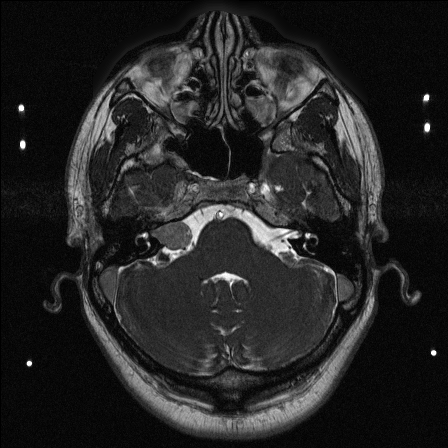
Axial MRI of the head at 1.5 T in a 32-year-old male patient, acquired for Gamma Knife radiosurgery planning. The patient's right is on the left of the image.
Heavily T2-weighted 3D CISS image, slice 20/80 from the bottom; slice spacing 1.5 mm.
FINDINGS:
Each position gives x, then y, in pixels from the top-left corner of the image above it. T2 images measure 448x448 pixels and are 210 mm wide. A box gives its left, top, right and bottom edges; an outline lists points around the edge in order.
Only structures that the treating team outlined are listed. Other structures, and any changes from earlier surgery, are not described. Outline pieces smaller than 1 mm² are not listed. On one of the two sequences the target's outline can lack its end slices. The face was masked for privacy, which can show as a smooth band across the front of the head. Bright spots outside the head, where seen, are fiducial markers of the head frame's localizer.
On the patient's right side there is a vestibular schwannoma: outline [192, 235], [189, 245], [174, 250], [169, 248], [161, 242], [154, 233], [154, 230], [162, 226], [177, 222], [182, 223], [190, 229]. It measures 18 x 13 mm on this slice (longest diameter and the width at right angles to it). Its signal is lower than that of CSF on this sequence.
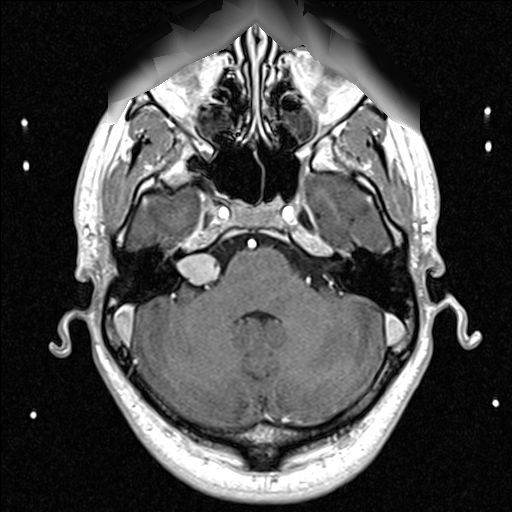
Contrast-enhanced T1-weighted 3D gradient-echo image at about the same level (slice 32 of 120).
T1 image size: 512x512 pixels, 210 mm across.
Tumor: outline [177, 267], [177, 263], [185, 257], [200, 254], [208, 254], [217, 261], [220, 268], [218, 278], [216, 280], [200, 285], [193, 284], [189, 278], [184, 276]. It measures 18 x 13 mm on this slice (longest diameter and the width at right angles to it). It enhances and is brighter than brain.
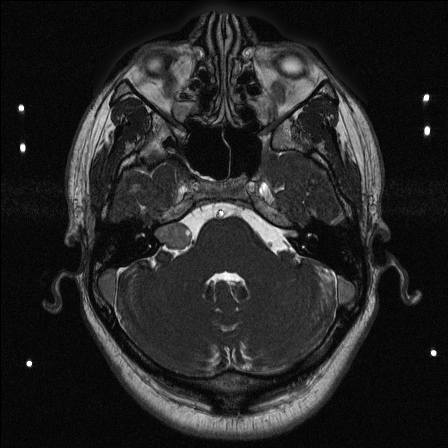
Next slice up, heavily T2-weighted 3D CISS (21 of 80).
Tumor: outline [192, 234], [190, 244], [182, 249], [171, 249], [167, 247], [165, 244], [160, 241], [156, 234], [156, 231], [160, 228], [176, 223], [181, 223], [186, 226], [191, 230]. It measures 17 x 12 mm on this slice (longest diameter and the width at right angles to it). Its signal is lower than that of CSF on this sequence.
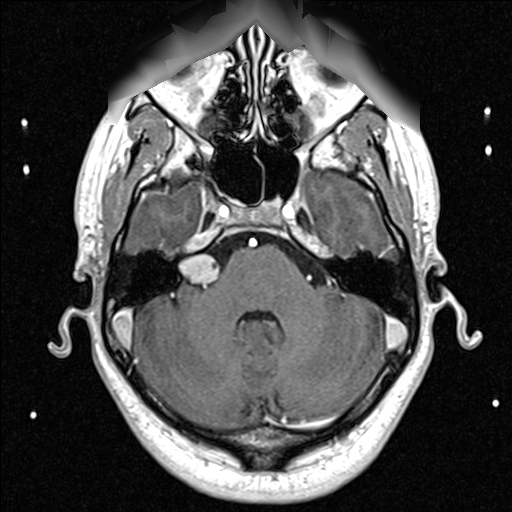
Contrast-enhanced T1-weighted 3D gradient-echo image at about the same level (slice 33 of 120).
Tumor: outline [218, 279], [209, 283], [195, 283], [182, 273], [179, 267], [179, 264], [183, 260], [191, 257], [202, 254], [208, 255], [215, 260], [220, 267]. It measures 17 x 13 mm on this slice (longest diameter and the width at right angles to it). It is bright after contrast.
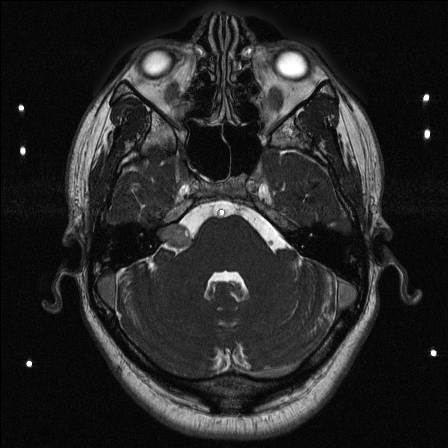
Next slice up, heavily T2-weighted 3D CISS (22 of 80).
Tumor: outline [190, 244], [184, 247], [173, 247], [162, 239], [160, 234], [163, 229], [168, 226], [178, 224], [180, 224], [187, 228], [190, 232]. It measures 15 x 11 mm on this slice (longest diameter and the width at right angles to it). Compared with the bright fluid it appears gray.
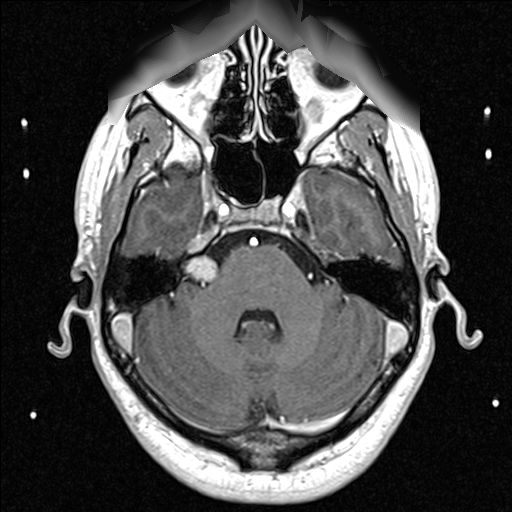
Contrast-enhanced T1-weighted 3D gradient-echo image at about the same level (slice 34 of 120).
Tumor: outline [217, 277], [210, 282], [201, 281], [195, 278], [191, 273], [187, 272], [185, 267], [189, 261], [193, 258], [204, 256], [206, 256], [216, 264]. It measures 14 x 10 mm on this slice (longest diameter and the width at right angles to it). Enhancement is strong and mostly uniform.
Summary:
These levels pass through the middle part of a right vestibular schwannoma that spans 16 mm from bottom to top.